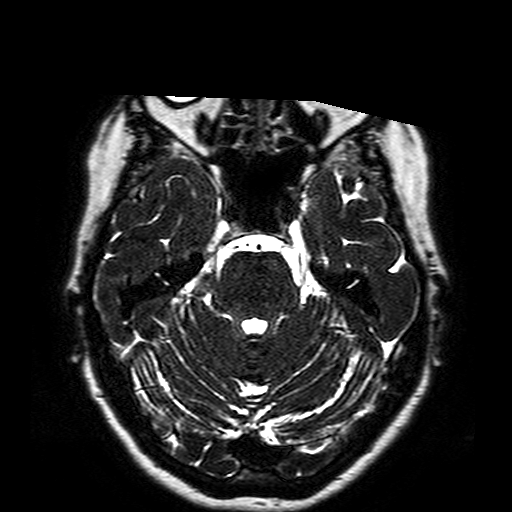
Routine MRI of the internal auditory meatuses and cerebellopontine angles, axial plane, 1.5 T, woman. The patient's left is on the viewer's right.
High-resolution T2-weighted (DRIVE) image, slice 41/72 from the bottom; slice spacing 0.6 mm.
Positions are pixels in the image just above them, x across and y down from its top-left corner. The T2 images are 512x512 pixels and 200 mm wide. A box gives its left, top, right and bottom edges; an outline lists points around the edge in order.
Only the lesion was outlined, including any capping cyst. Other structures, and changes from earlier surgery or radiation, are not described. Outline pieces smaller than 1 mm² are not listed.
Right vestibular schwannoma: box {"left": 192, "top": 272, "right": 214, "bottom": 296}. On this slice it is 12 mm along its longest axis and 7.6 mm across. Its signal is lower than that of CSF on this sequence.
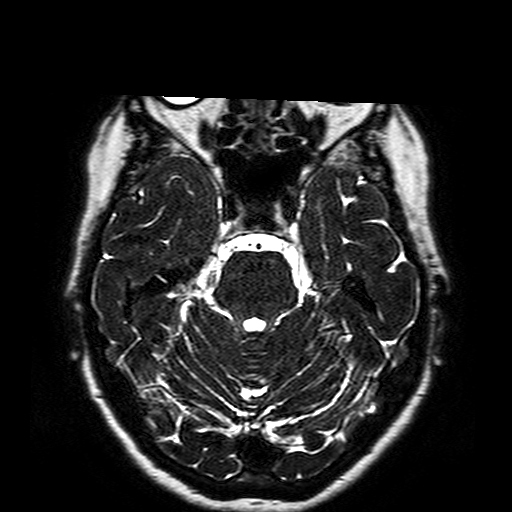
Slice 43 of 72, 1.2 mm higher.
Tumor: box {"left": 200, "top": 272, "right": 209, "bottom": 289}. On this slice it is 6.6 mm along its longest axis and 3.8 mm across. This slice clips the upper edge of the tumor.
These levels pass through the upper part of the tumor, which is 11 mm tall in all.